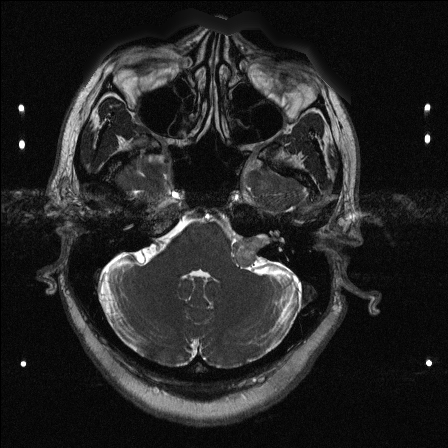
Axial MRI of the head at 1.5 T in a 45-year-old woman, acquired for Gamma Knife radiosurgery planning. The patient's right is on the left of the image.
Slice 16 of 80, CISS (1.5 mm spacing, numbered from below).
FINDINGS:
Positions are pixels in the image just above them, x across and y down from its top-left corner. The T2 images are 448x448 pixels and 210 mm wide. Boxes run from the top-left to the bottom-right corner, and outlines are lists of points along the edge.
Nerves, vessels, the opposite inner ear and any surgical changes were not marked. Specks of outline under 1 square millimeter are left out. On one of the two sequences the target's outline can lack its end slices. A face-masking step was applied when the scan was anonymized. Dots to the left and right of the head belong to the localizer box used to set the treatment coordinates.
On the patient's left side there is a vestibular schwannoma: box left=233, top=239, right=258, bottom=267. Longest in-plane diameter 13 mm, perpendicular width 12 mm. Its signal is lower than that of CSF on this sequence.
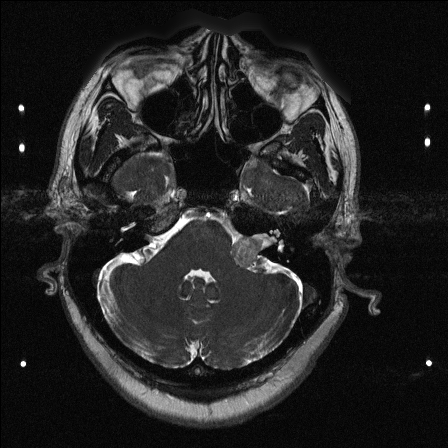
CISS, one slice higher (17/80).
The tumor on this image: box left=233, top=236, right=263, bottom=266. Longest in-plane diameter 16 mm, perpendicular width 13 mm.
Summary:
These levels pass through the middle part of a left vestibular schwannoma that spans 14 mm from bottom to top.